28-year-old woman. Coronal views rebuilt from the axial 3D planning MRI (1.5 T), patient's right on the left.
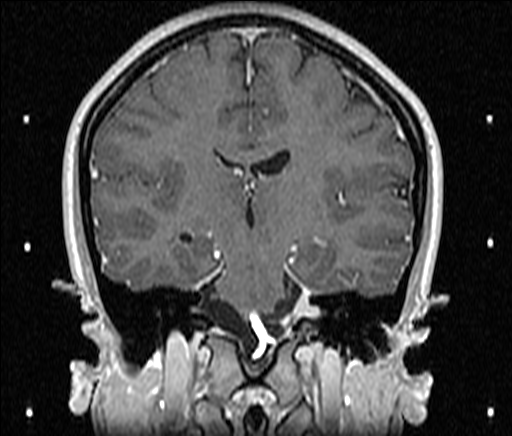
Coronal view, contrast-enhanced T1-weighted 3D gradient-echo.
FINDINGS:
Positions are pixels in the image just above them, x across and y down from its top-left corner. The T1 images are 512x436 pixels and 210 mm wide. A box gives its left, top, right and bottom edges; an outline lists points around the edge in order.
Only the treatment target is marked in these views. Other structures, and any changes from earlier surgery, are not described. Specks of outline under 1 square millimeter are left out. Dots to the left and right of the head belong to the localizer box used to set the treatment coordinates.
Vestibular schwannoma on the left, box (x1=293 y1=295 x2=320 y2=317). Transverse 11 mm, craniocaudal 9 mm in this plane. The lesion enhances fairly homogeneously.
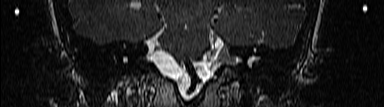
High-resolution T2-weighted, same coronal plane.
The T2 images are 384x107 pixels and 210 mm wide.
Tumor: box (x1=217 y1=48 x2=237 y2=64). Transverse 11 mm, craniocaudal 8.8 mm in this plane. Compared with the bright fluid it appears gray.
IMPRESSION:
From the outlines on all axial T1 slices, the tumor spans 12 mm from side to side, 12 mm from front to back and 10 mm from bottom to top; its volume is 0.48 cm³.